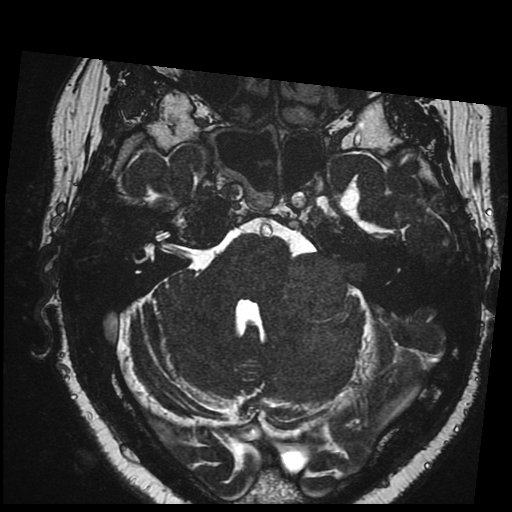
Routine clinical MRI of the inner ear region (axial, 1.5 T), man; right side of the patient on the left.
Slice 40 of 64, heavily T2-weighted 3D FIESTA (0.5 mm spacing, numbered from below).
Findings:
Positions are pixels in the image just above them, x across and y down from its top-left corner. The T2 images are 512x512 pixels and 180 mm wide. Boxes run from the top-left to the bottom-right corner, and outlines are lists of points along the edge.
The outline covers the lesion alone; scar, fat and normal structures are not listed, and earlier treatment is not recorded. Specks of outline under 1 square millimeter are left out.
There is a left-sided vestibular schwannoma, box x1=284, y1=253, x2=366, y2=320. On this slice it is 31 mm along its longest axis and 25 mm across. It is darker than the cerebrospinal fluid.
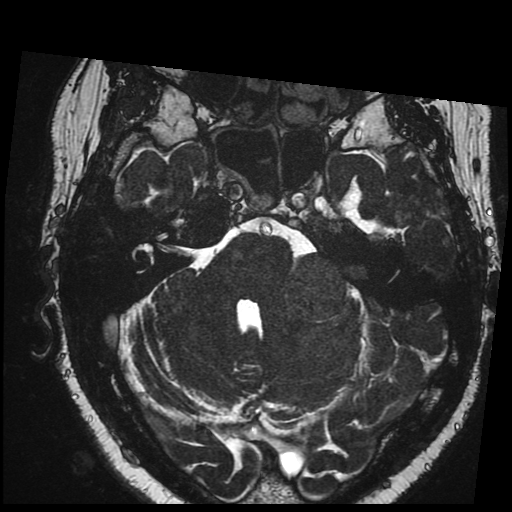
1 mm higher: slice 42/64.
Tumor: 2 parts, box x1=286, y1=255, x2=347, y2=322; box x1=344, y1=265, x2=368, y2=280. Its signal is lower than that of CSF on this sequence.
Impression:
These levels pass through the middle part of a left vestibular schwannoma that spans 26 mm from bottom to top.